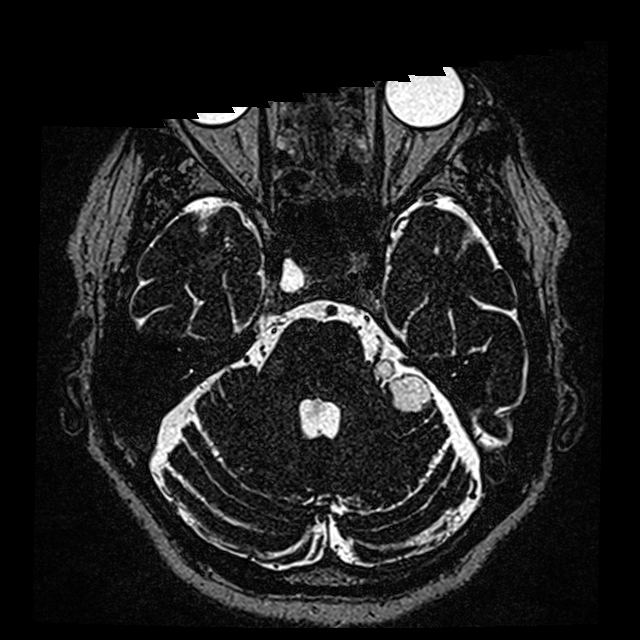
Routine MRI of the internal auditory meatuses and cerebellopontine angles, axial plane, 1.5 T, man. The patient's left is on the viewer's right. The slices are somewhat oblique; heights and depths follow the stack.
Slice 49 of 72, T2-weighted 3D SPACE (0.6 mm spacing, numbered from below).
Findings:
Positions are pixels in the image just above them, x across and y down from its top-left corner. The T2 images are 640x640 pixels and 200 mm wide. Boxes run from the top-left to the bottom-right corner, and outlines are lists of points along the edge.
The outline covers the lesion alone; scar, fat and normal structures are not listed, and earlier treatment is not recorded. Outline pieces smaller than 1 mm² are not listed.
On the patient's left side there is a vestibular schwannoma: outline [379, 360], [376, 364], [376, 374], [389, 382], [387, 389], [391, 407], [406, 415], [415, 415], [426, 409], [431, 401], [431, 394], [422, 380], [411, 373], [405, 373], [401, 379], [395, 380], [392, 377], [394, 372], [392, 363]. It measures 21 x 13 mm on this slice (longest diameter and the width at right angles to it).
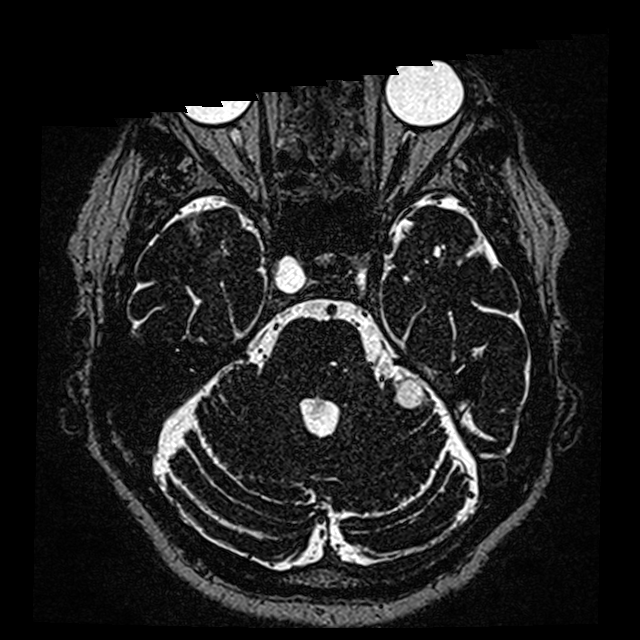
1.2 mm higher: slice 51/72.
The tumor on this image: box left=393, top=378, right=426, bottom=412. It measures 11 x 10 mm on this slice (longest diameter and the width at right angles to it).
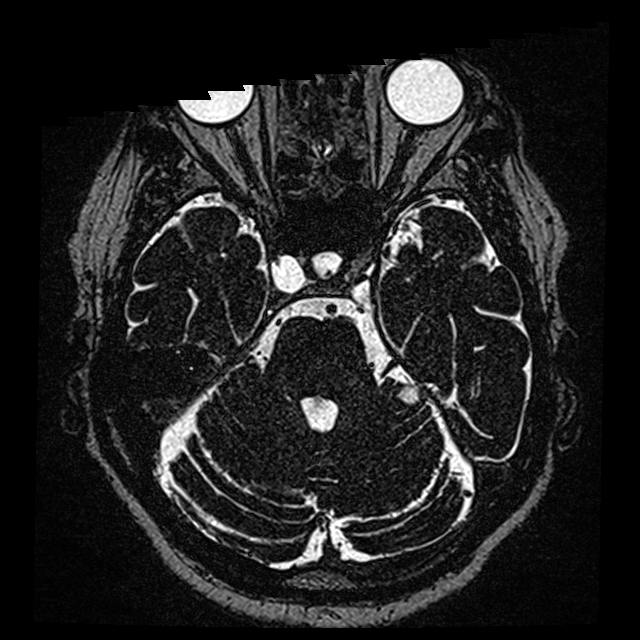
1.2 mm higher: slice 53/72.
The tumor on this image: box left=399, top=385, right=418, bottom=404. It measures 7.1 x 7 mm on this slice (longest diameter and the width at right angles to it). This slice clips the upper edge of the tumor.
IMPRESSION:
These levels pass through the upper part of a left vestibular schwannoma that spans 20 mm from bottom to top.